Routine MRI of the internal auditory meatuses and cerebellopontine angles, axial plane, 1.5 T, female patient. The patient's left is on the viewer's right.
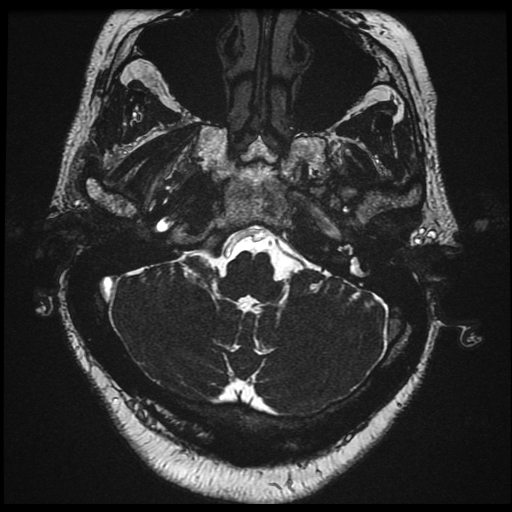
Heavily T2-weighted 3D FIESTA image, slice 29/64 from the bottom; slice spacing 0.5 mm.
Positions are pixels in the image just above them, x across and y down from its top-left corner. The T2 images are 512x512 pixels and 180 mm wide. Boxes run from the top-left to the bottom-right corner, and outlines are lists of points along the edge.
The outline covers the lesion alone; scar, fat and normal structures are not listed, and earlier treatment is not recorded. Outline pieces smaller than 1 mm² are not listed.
Left vestibular schwannoma: box [332, 256, 348, 264]. Longest in-plane diameter 5.8 mm, perpendicular width 3.8 mm.
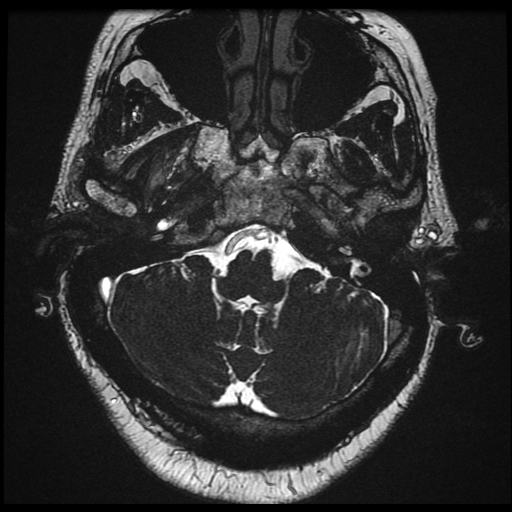
Slice 31 of 64, 1 mm higher.
The tumor on this image: box [330, 258, 350, 265]. Longest in-plane diameter 7.2 mm, perpendicular width 3.4 mm.
These levels pass through the lower part of a left vestibular schwannoma that spans 4.5 mm from bottom to top.